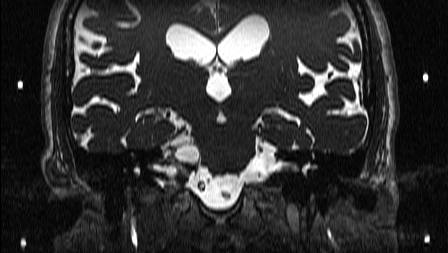
70-year-old male patient. Coronal views rebuilt from the axial 3D planning MRI (1.5 T), patient's right on the left.
High-resolution T2-weighted (CISS), coronal plane 1 of 3, front to back.
Findings:
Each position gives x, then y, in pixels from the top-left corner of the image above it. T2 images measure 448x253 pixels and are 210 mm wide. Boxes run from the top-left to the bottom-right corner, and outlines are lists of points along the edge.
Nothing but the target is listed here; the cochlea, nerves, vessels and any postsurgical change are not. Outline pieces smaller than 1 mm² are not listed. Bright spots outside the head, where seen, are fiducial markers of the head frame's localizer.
On the patient's right side there is an acoustic neuroma (vestibular schwannoma): box {"left": 151, "top": 133, "right": 202, "bottom": 184}. Transverse 24 mm, craniocaudal 24 mm in this plane.
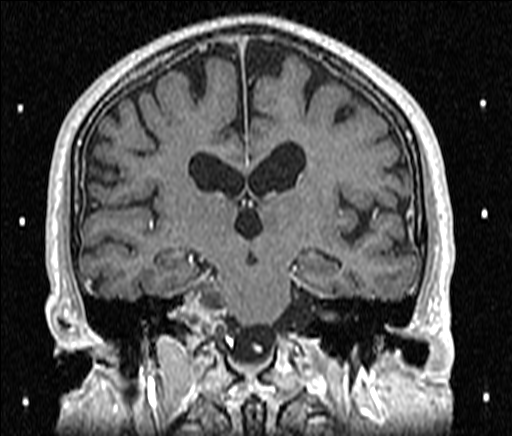
T1-weighted with contrast, same coronal plane.
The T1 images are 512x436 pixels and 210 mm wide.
Tumor: box {"left": 171, "top": 277, "right": 229, "bottom": 335}. Transverse 24 mm, craniocaudal 24 mm in this plane. A large part of the lesion stays dark after contrast.
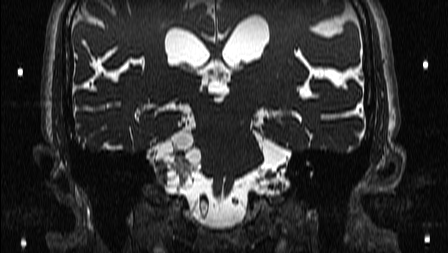
High-resolution T2-weighted (CISS), coronal plane 2 of 3, front to back.
Tumor: box {"left": 153, "top": 130, "right": 202, "bottom": 188}. Transverse 23 mm, craniocaudal 27 mm in this plane.
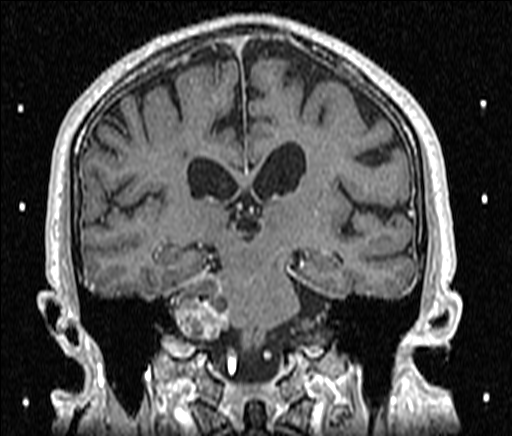
T1-weighted with contrast, same coronal plane.
Tumor: box {"left": 173, "top": 273, "right": 230, "bottom": 339}. Transverse 23 mm, craniocaudal 27 mm in this plane.
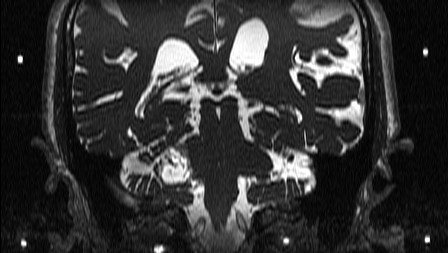
High-resolution T2-weighted (CISS), coronal plane 3 of 3, front to back.
Tumor: box {"left": 155, "top": 144, "right": 193, "bottom": 190}. Transverse 18 mm, craniocaudal 22 mm in this plane.
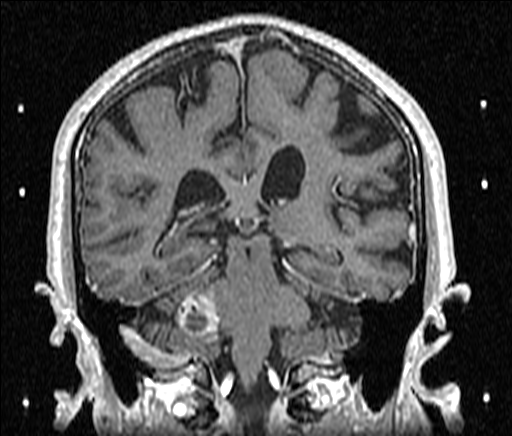
T1-weighted with contrast, same coronal plane.
Tumor: box {"left": 176, "top": 289, "right": 219, "bottom": 342}. Transverse 18 mm, craniocaudal 22 mm in this plane. It enhances unevenly, with darker areas inside.
Summary:
From the outlines on all axial T1 slices, the tumor spans 26 mm from side to side, 25 mm from front to back and 28 mm from bottom to top; its volume is 7.7 cm³.